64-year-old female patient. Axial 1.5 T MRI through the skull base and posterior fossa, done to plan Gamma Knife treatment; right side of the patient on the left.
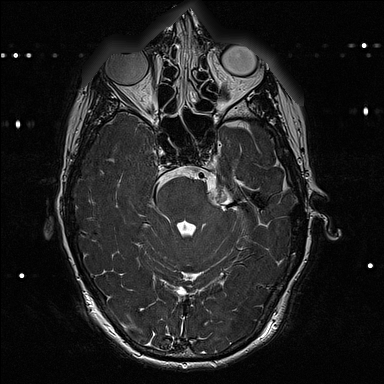
Slice 22 of 40, thin-slice T2-weighted TSE (1.5 mm spacing, numbered from below).
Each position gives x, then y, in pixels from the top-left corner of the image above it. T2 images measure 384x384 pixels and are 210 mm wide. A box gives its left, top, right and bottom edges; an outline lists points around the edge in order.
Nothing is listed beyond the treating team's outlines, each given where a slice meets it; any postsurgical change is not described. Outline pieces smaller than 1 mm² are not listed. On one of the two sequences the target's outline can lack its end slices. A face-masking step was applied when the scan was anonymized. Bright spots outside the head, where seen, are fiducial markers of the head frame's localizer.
Left vestibular schwannoma (acoustic neuroma): box [208, 188, 227, 208]. On this slice it is 11 mm along its longest axis and 11 mm across.
This level passes through the upper part of a left vestibular schwannoma (acoustic neuroma) that spans 21 mm from bottom to top.